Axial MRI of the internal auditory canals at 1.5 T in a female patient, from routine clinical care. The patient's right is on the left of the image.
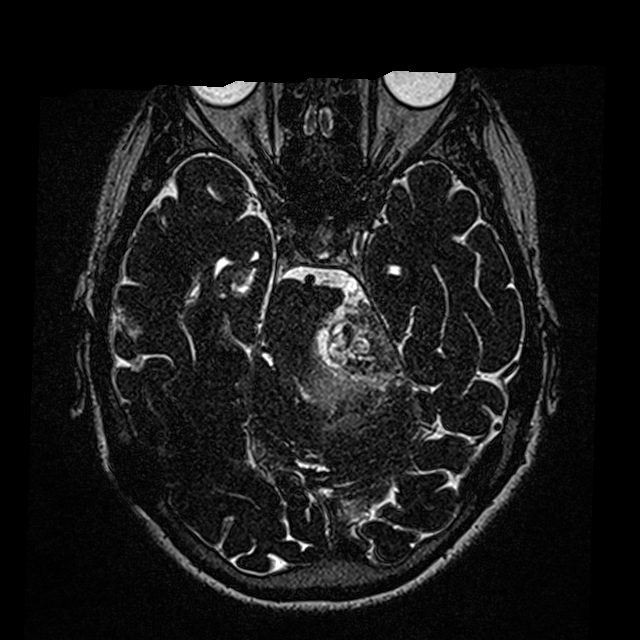
Slice 76 of 104, high-resolution T2-weighted (SPACE) (0.6 mm spacing, numbered from below).
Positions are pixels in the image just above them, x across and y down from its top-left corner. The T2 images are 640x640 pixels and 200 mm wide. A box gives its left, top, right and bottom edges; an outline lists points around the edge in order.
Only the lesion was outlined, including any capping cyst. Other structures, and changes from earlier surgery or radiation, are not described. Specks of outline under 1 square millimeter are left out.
On the patient's left side there is a vestibular schwannoma (acoustic neuroma): box left=316, top=300, right=399, bottom=379. It measures 28 x 25 mm on this slice (longest diameter and the width at right angles to it).
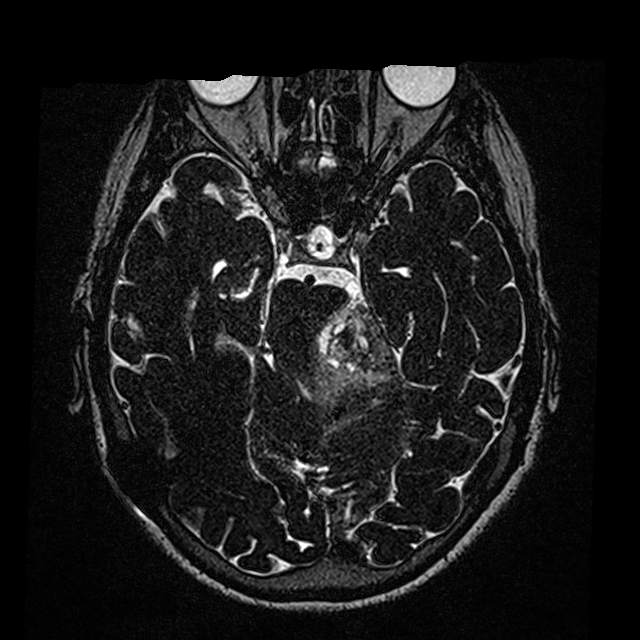
Slice 78 of 104, 1.2 mm higher.
Schwannoma, box left=315, top=306, right=391, bottom=373. It measures 25 x 22 mm on this slice (longest diameter and the width at right angles to it).
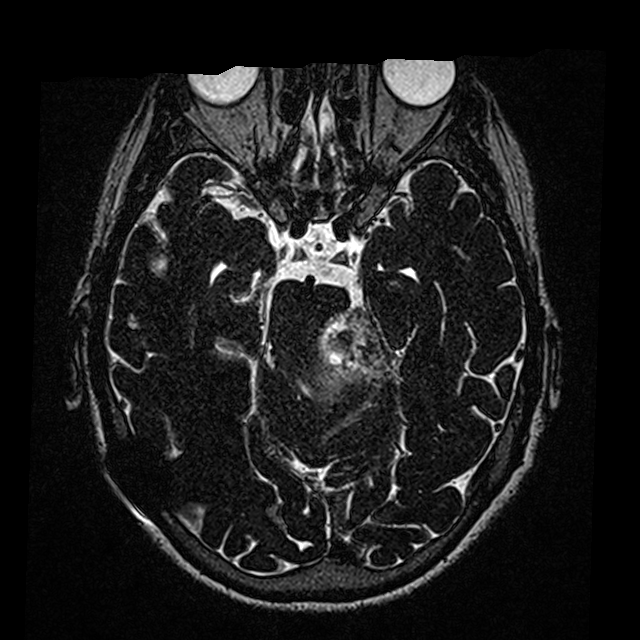
Slice 80 of 104, 1.2 mm higher.
Schwannoma, box left=317, top=307, right=388, bottom=379. It measures 25 x 21 mm on this slice (longest diameter and the width at right angles to it).
These levels pass through the upper part of the tumor, which is 44 mm tall in all.